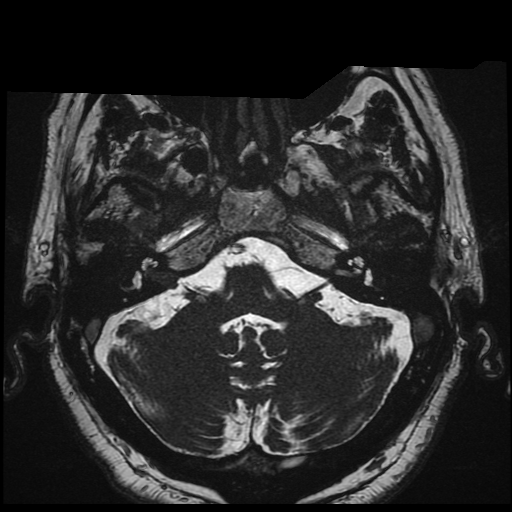
Routine clinical MRI of the inner ear region (axial, 1.5 T), male patient; right side of the patient on the left.
FIESTA image, slice 24/64 from the bottom; slice spacing 0.5 mm.
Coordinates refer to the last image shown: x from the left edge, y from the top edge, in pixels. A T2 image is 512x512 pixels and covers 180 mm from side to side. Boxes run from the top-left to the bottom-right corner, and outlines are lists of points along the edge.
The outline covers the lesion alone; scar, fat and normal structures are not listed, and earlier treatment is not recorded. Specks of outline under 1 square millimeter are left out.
On the patient's right side there is a vestibular schwannoma: box x1=146, y1=269, x2=179, y2=290. It measures 13 x 6.3 mm on this slice (longest diameter and the width at right angles to it). It is darker than the cerebrospinal fluid.
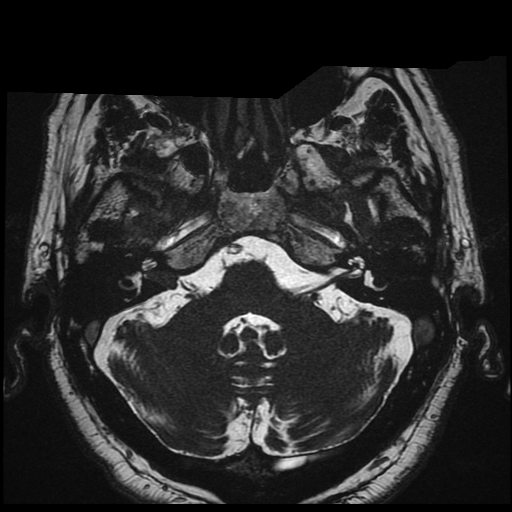
Slice 26 of 64, 1 mm higher.
Tumor: box x1=147, y1=270, x2=178, y2=290. It measures 12 x 7 mm on this slice (longest diameter and the width at right angles to it). Its signal is lower than that of CSF on this sequence.
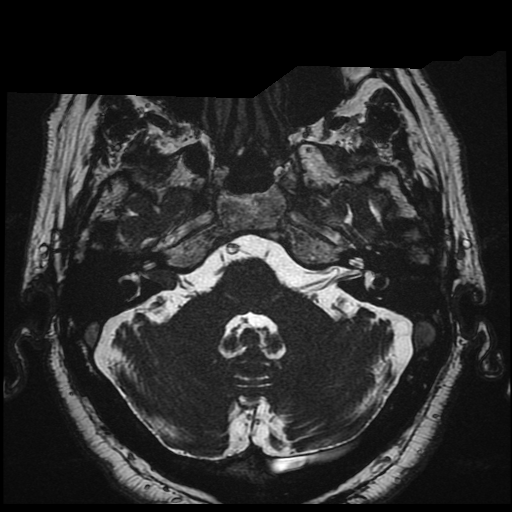
Slice 28 of 64, 1 mm higher.
Tumor: box x1=148, y1=272, x2=177, y2=290. It measures 11 x 7.4 mm on this slice (longest diameter and the width at right angles to it). Compared with the bright fluid it appears gray.
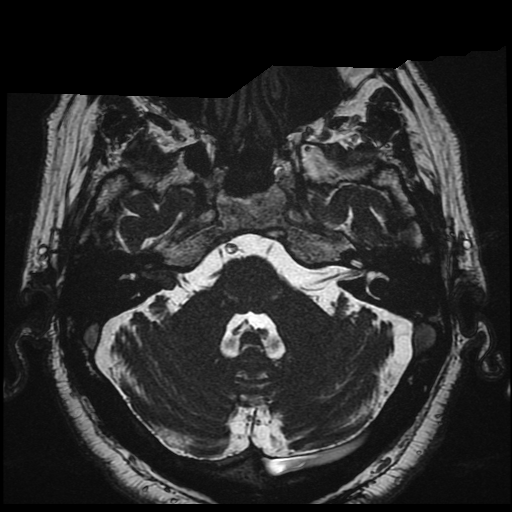
Slice 30 of 64, 1 mm higher.
Tumor: box x1=144, y1=268, x2=177, y2=290. It measures 13 x 7.4 mm on this slice (longest diameter and the width at right angles to it).
These levels pass through the middle part of the tumor, which is 9 mm tall in all.